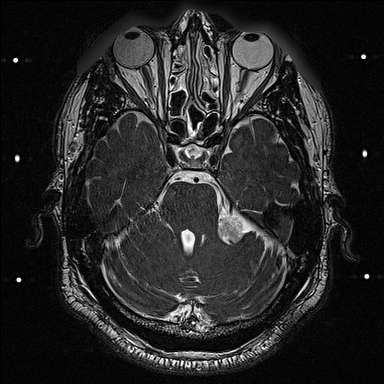
Axial MRI of the head at 1.5 T in a 60-year-old man, acquired for Gamma Knife radiosurgery planning. The patient's right is on the left of the image.
Slice 26 of 40, thin-slice T2-weighted TSE (1.5 mm spacing, numbered from below).
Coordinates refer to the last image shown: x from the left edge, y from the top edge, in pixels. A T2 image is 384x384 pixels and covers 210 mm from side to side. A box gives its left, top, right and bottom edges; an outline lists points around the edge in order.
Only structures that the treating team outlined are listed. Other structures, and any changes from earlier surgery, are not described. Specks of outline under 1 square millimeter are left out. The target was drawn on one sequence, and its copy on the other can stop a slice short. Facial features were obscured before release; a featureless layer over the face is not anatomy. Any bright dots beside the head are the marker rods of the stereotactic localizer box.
Vestibular schwannoma on the left, box [218, 214, 243, 243]. It measures 16 x 13 mm on this slice (longest diameter and the width at right angles to it).
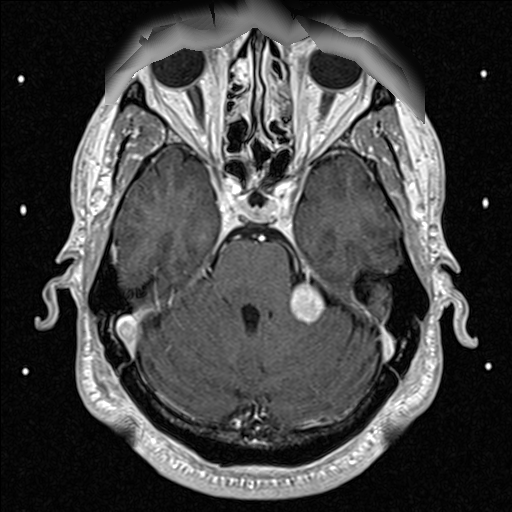
Contrast-enhanced T1-weighted 3D gradient-echo image at about the same level (slice 39 of 120).
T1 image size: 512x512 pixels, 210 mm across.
Schwannoma, box [290, 283, 325, 322]. It measures 16 x 14 mm on this slice (longest diameter and the width at right angles to it). The lesion enhances fairly homogeneously.
This level passes through the upper part of the tumor, which is 27 mm tall in all.